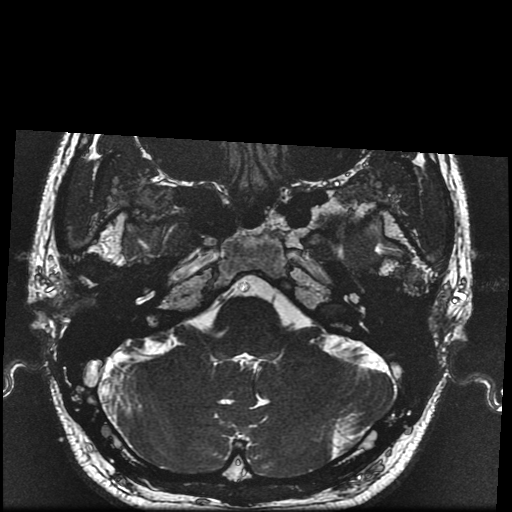
Axial MRI of the internal auditory canals at 1.5 T in a male patient, from routine clinical care. The patient's right is on the left of the image.
FIESTA, slice 21 of 56 (counted upward, 0.5 mm apart).
FINDINGS:
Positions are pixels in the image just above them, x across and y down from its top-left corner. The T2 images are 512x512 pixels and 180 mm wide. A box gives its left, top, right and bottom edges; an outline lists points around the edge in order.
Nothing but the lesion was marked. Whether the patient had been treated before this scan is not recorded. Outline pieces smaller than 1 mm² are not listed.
Left acoustic neuroma (vestibular schwannoma): box {"left": 321, "top": 303, "right": 346, "bottom": 319}. Longest in-plane diameter 8.9 mm, perpendicular width 6.2 mm. Compared with the bright fluid it appears gray.
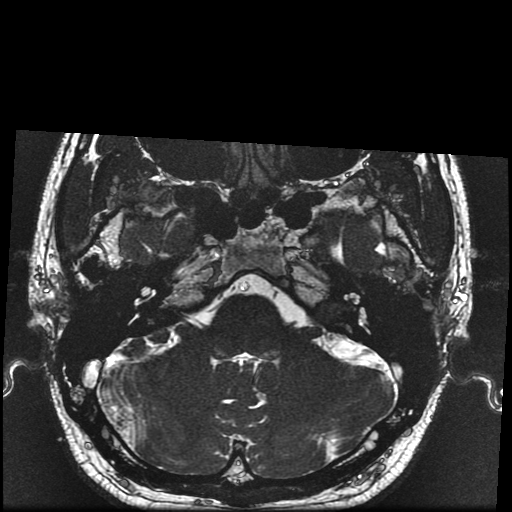
1 mm higher: slice 23/56.
The tumor on this image: box {"left": 315, "top": 301, "right": 355, "bottom": 324}. Longest in-plane diameter 15 mm, perpendicular width 8.6 mm.
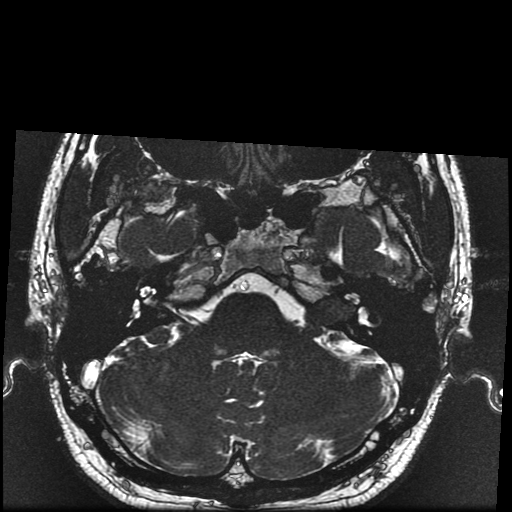
1 mm higher: slice 25/56.
The tumor on this image: box {"left": 306, "top": 296, "right": 358, "bottom": 325}. Longest in-plane diameter 19 mm, perpendicular width 10 mm. Compared with the bright fluid it appears gray.
Summary:
These levels pass through the lower part of a left acoustic neuroma (vestibular schwannoma) that spans 9.5 mm from bottom to top.